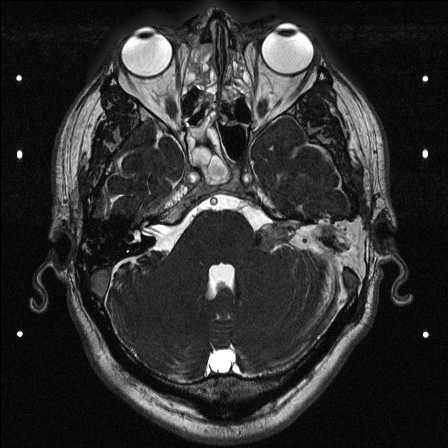
Axial MRI of the head at 1.5 T in a 50-year-old male patient, acquired for Gamma Knife radiosurgery planning. The patient's right is on the left of the image.
Heavily T2-weighted 3D CISS image, slice 28/80 from the bottom; slice spacing 1.5 mm.
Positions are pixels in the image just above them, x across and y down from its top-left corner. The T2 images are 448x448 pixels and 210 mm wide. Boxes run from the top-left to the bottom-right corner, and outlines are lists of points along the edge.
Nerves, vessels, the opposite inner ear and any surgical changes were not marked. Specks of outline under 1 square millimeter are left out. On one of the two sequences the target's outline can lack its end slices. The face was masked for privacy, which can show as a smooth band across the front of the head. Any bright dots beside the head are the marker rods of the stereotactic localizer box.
There is a left-sided vestibular schwannoma (acoustic neuroma), outline [295,229], [294,236], [287,243], [281,244], [270,252], [262,250], [254,241], [257,231], [264,225], [273,223], [274,221], [289,222], [292,223], [293,227]. On this slice it is 20 mm along its longest axis and 13 mm across. It is darker than the cerebrospinal fluid.
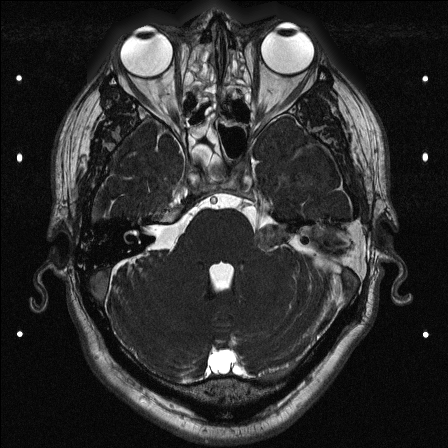
Heavily T2-weighted 3D CISS, one slice higher (29/80).
Tumor: outline [294,234], [289,242], [275,246], [267,251], [263,251], [258,246], [256,242], [256,236], [259,230], [267,225], [285,224], [286,231]. On this slice it is 18 mm along its longest axis and 12 mm across. It is darker than the cerebrospinal fluid.
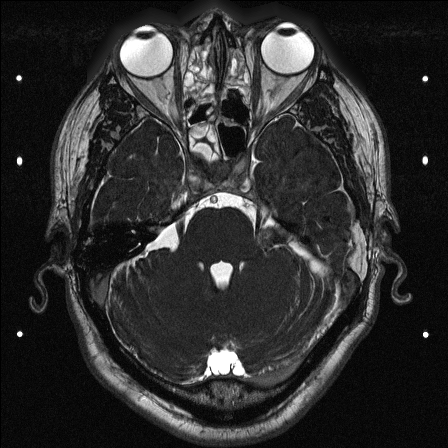
Heavily T2-weighted 3D CISS, one slice higher (30/80).
Tumor: outline [291,234], [289,242], [284,244], [275,245], [269,250], [266,248], [261,248], [258,246], [258,240], [260,230], [268,226], [281,227], [286,231]. On this slice it is 16 mm along its longest axis and 11 mm across. It is darker than the cerebrospinal fluid.
These levels pass through the middle part of a left vestibular schwannoma (acoustic neuroma) that spans 15 mm from bottom to top.